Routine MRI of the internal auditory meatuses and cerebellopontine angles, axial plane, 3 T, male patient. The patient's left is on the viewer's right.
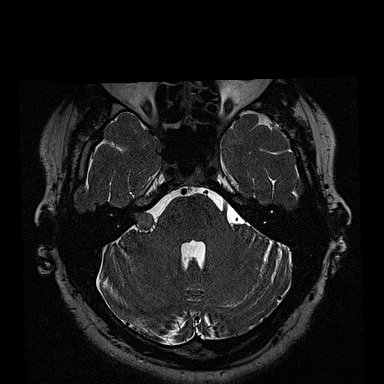
Heavily T2-weighted image, slice 37/56 from the bottom; slice spacing 0.5 mm.
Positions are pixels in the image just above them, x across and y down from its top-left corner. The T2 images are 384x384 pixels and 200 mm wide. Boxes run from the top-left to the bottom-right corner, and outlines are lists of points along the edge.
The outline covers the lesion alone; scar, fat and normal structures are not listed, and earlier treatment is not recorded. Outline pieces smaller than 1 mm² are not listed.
Right vestibular schwannoma: box {"x1": 131, "y1": 211, "x2": 153, "y2": 231}. Longest in-plane diameter 13 mm, perpendicular width 10 mm. Its signal is lower than that of CSF on this sequence.
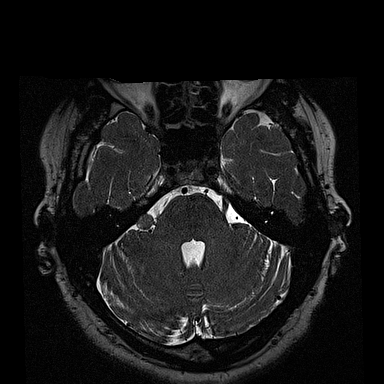
Slice 39 of 56, 1 mm higher.
Tumor: box {"x1": 137, "y1": 213, "x2": 153, "y2": 230}. Longest in-plane diameter 9.9 mm, perpendicular width 8 mm.
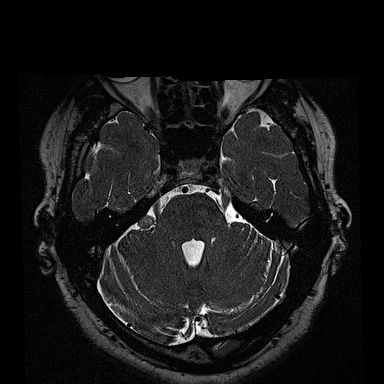
Slice 41 of 56, 1 mm higher.
Tumor: box {"x1": 138, "y1": 215, "x2": 155, "y2": 229}. Longest in-plane diameter 9.1 mm, perpendicular width 7.6 mm.
These levels pass through the upper part of a right vestibular schwannoma that spans 12 mm from bottom to top.